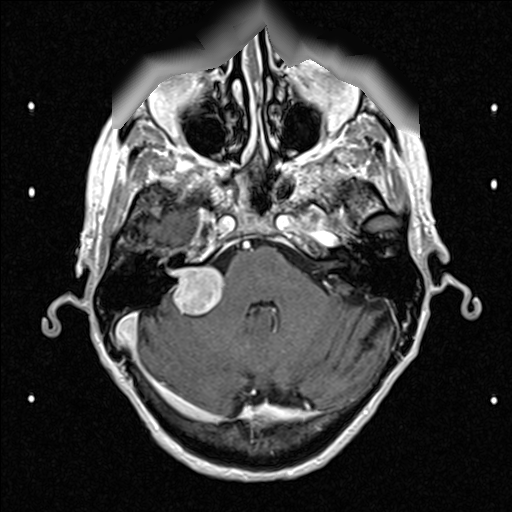
Stereotactic planning MRI (1.5 T), axial, 78-year-old woman. Standard radiological display.
Slice 35 of 120, T1-weighted with contrast (1.5 mm spacing, numbered from below).
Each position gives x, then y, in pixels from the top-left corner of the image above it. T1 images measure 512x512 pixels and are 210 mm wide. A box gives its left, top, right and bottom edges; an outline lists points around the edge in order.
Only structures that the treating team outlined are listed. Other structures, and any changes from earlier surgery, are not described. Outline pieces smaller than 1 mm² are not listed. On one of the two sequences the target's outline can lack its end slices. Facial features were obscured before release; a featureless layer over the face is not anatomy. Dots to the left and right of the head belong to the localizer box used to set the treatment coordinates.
There is a right-sided vestibular schwannoma (acoustic neuroma), outline (170,270), (190,267), (211,267), (216,269), (223,280), (220,300), (209,311), (202,314), (192,314), (180,310), (173,298), (179,284), (178,277), (170,274). On this slice it is 24 mm along its longest axis and 22 mm across. It enhances strongly and fairly evenly.
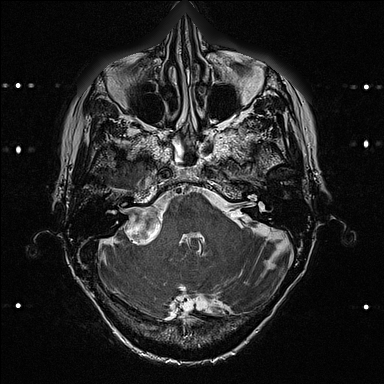
Nearly the same level, T2-weighted 3D turbo spin-echo, slice 19/40.
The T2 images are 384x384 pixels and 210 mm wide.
Tumor: outline (160,231), (152,239), (146,242), (139,242), (130,239), (125,230), (129,219), (129,214), (122,211), (123,209), (137,206), (157,208), (162,216). On this slice it is 24 mm along its longest axis and 22 mm across.
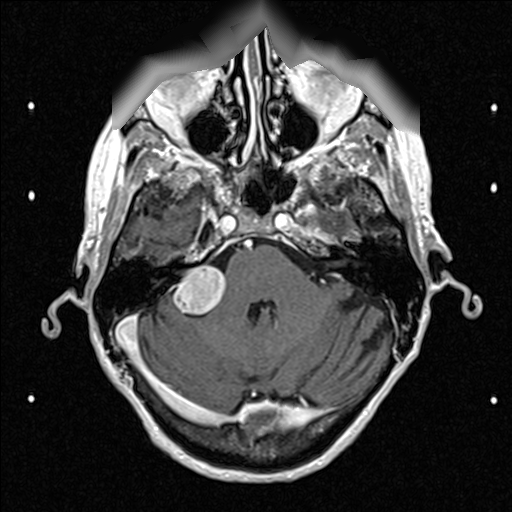
T1-weighted with contrast, one slice higher (36/120).
Tumor: outline (219,270), (225,278), (225,287), (220,301), (215,307), (201,314), (189,313), (177,306), (174,302), (174,295), (189,270), (200,266), (209,266). On this slice it is 23 mm along its longest axis and 19 mm across. Enhancement is strong and mostly uniform.
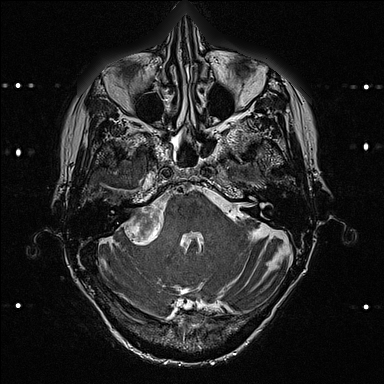
Nearly the same level, T2-weighted 3D turbo spin-echo, slice 20/40.
Tumor: outline (163,213), (164,222), (160,231), (150,240), (146,242), (136,241), (130,239), (126,233), (125,227), (136,208), (153,206), (159,209). On this slice it is 23 mm along its longest axis and 19 mm across.
Largest axial size 24 x 22 mm, craniocaudal extent 24 mm, volume 4.4 cm³ (from the T1 outlines on all slices).